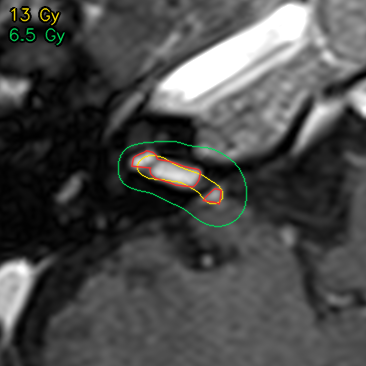
Gamma Knife treatment plan for a 68-year-old man, shown on enlarged axial MRI (50 mm across). The patient's right is on the left of the image.
Lower level, contrast-enhanced T1-weighted 3D gradient-echo.
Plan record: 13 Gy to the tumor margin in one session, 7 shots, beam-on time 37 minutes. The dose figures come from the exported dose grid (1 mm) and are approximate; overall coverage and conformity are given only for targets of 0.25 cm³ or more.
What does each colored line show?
A right vestibular schwannoma is outlined in red. The prescription dose of 13 Gy is drawn in yellow and the 6.5 Gy isodose in green. The prescription line covers about 84% of the target on this slice.
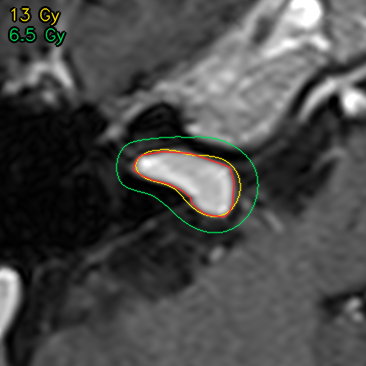
Contrast-enhanced T1-weighted 3D gradient-echo, largest cross-section of the target.
The prescription line encloses essentially the whole target on this slice.
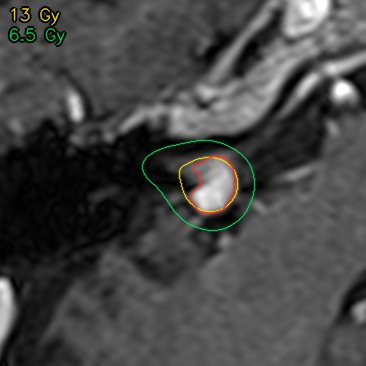
Contrast-enhanced T1-weighted 3D gradient-echo, upper part of the target.
The prescription line covers about 97% of the target on this slice.
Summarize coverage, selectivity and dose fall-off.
The target volume is 0.41 cm³ and the prescription isodose volume is 0.47 cm³. Coverage is about 94% and selectivity about 0.81, for a Paddick conformity index of about 0.76. The gradient index is about 3.1. The maximum dose is about 25 Gy, so the prescription falls on the 52% isodose.